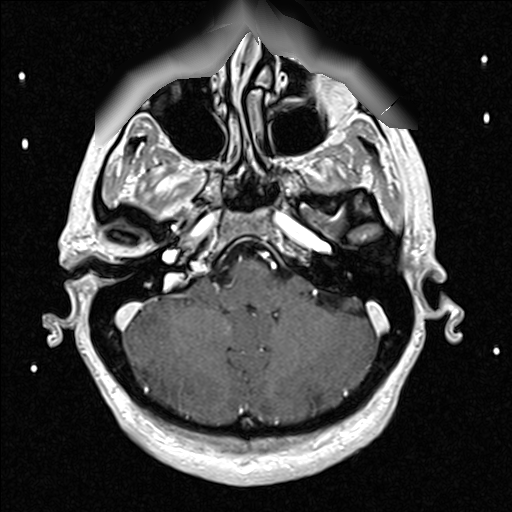
Stereotactic planning MRI (1.5 T), axial, 51-year-old woman. Standard radiological display.
Slice 34 of 120, T1-weighted with contrast (1.5 mm spacing, numbered from below).
Findings:
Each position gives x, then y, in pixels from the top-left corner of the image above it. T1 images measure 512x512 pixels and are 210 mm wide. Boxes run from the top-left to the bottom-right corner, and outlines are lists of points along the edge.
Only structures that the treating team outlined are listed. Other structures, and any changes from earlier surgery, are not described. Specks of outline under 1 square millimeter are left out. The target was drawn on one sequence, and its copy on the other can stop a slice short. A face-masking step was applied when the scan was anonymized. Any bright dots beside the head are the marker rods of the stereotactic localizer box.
This slice is below the outlined tumor.
The left cochlea: box left=322, top=257, right=332, bottom=266.
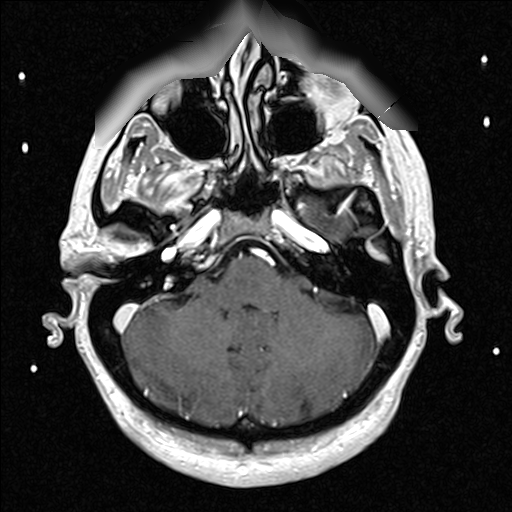
Slice 35 of 120, T1-weighted with contrast.
The left cochlea: 2 parts, box left=327, top=254, right=333, bottom=262; box left=321, top=255, right=327, bottom=262.
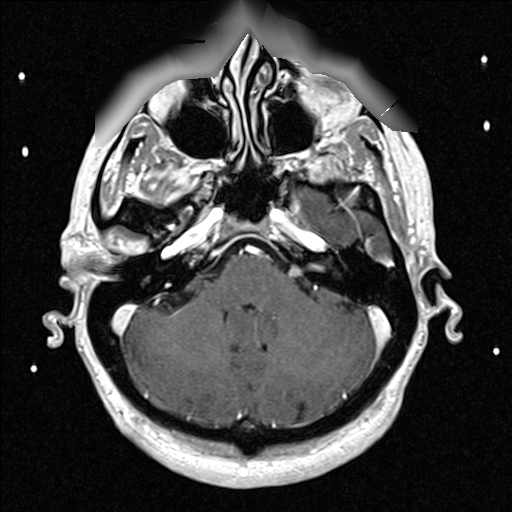
Slice 36 of 120, T1-weighted with contrast.
There is a left-sided vestibular schwannoma, 2 parts, box left=288, top=266, right=302, bottom=278; box left=310, top=264, right=323, bottom=271. It is bright after contrast. This is the lowest slice with a tumor outline.
The left cochlea: 2 parts, box left=327, top=254, right=335, bottom=264; box left=321, top=254, right=325, bottom=259.
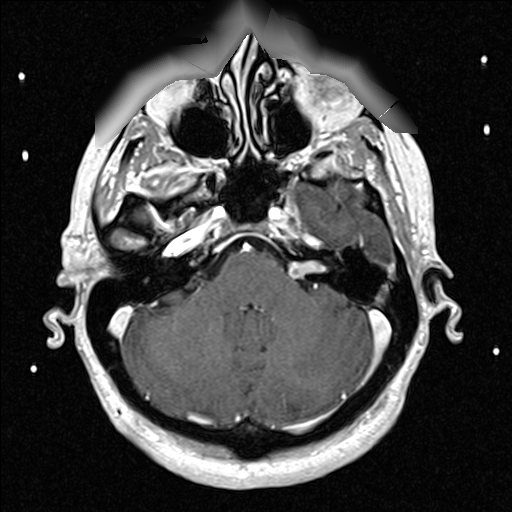
Slice 37 of 120, T1-weighted with contrast.
Tumor: box left=288, top=261, right=325, bottom=279. Longest in-plane diameter 15 mm, perpendicular width 7 mm. It enhances and is brighter than brain.
The left cochlea: box left=323, top=255, right=333, bottom=263.
Summary:
These levels pass through the lower part of the tumor, which is 9 mm tall in all.
At their closest over all slices, the outlines of the tumor and the cochlea are 2.7 mm apart.